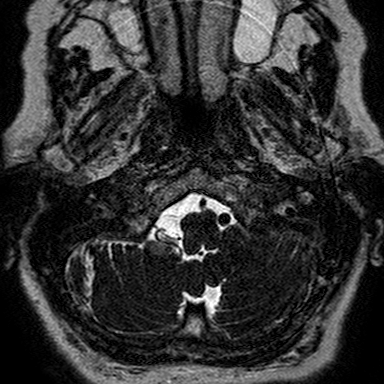
Routine clinical MRI of the inner ear region (axial, 1.5 T), female patient; right side of the patient on the left.
T2-weighted 3D DRIVE image, slice 19/90 from the bottom; slice spacing 0.6 mm.
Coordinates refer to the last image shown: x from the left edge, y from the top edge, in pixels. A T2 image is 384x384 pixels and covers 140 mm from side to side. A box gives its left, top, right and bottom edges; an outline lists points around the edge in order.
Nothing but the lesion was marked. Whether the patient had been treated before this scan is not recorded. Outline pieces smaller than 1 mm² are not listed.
Right vestibular schwannoma: box left=146, top=241, right=171, bottom=257. It measures 9.4 x 5.6 mm on this slice (longest diameter and the width at right angles to it). Compared with the bright fluid it appears gray. This slice clips the lower edge of the tumor.
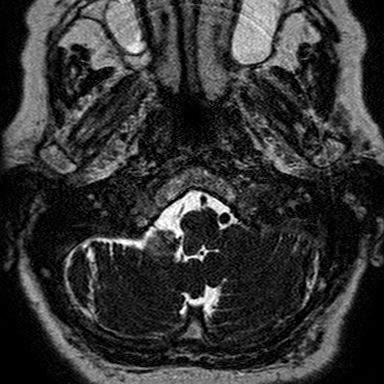
Slice 21 of 90.
The tumor on this image: box left=146, top=231, right=181, bottom=258. It measures 13 x 10 mm on this slice (longest diameter and the width at right angles to it). Its signal is lower than that of CSF on this sequence.
These levels pass through the lower part of the tumor, which is 32 mm tall in all.